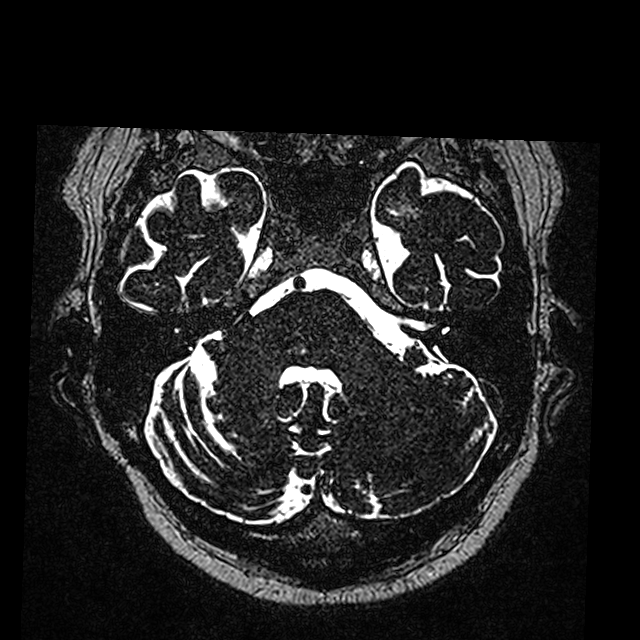
Axial 1.5 T MRI through the temporal bones and posterior fossa of a male patient; standard radiological display.
Heavily T2-weighted image, slice 40/72 from the bottom; slice spacing 0.6 mm.
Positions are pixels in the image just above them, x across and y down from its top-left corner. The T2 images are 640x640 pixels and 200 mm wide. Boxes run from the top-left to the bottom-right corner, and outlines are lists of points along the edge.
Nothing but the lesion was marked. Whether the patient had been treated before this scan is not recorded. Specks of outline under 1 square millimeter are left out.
There is a right-sided acoustic neuroma (vestibular schwannoma), box [226, 313, 252, 335]. It measures 9.7 x 3 mm on this slice (longest diameter and the width at right angles to it).
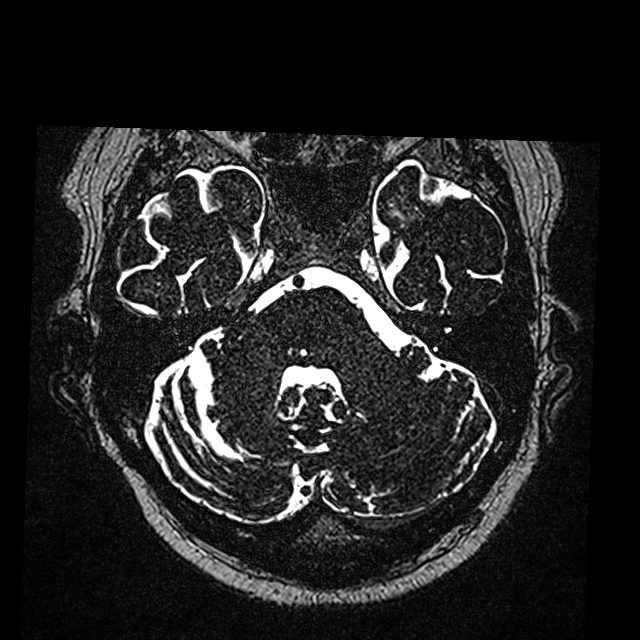
1.2 mm higher: slice 42/72.
The tumor on this image: outline (254, 312), (247, 313), (236, 325), (225, 331), (226, 342), (233, 342), (247, 330), (248, 326), (251, 324), (255, 315). It measures 13 x 4.8 mm on this slice (longest diameter and the width at right angles to it). Its signal is lower than that of CSF on this sequence.
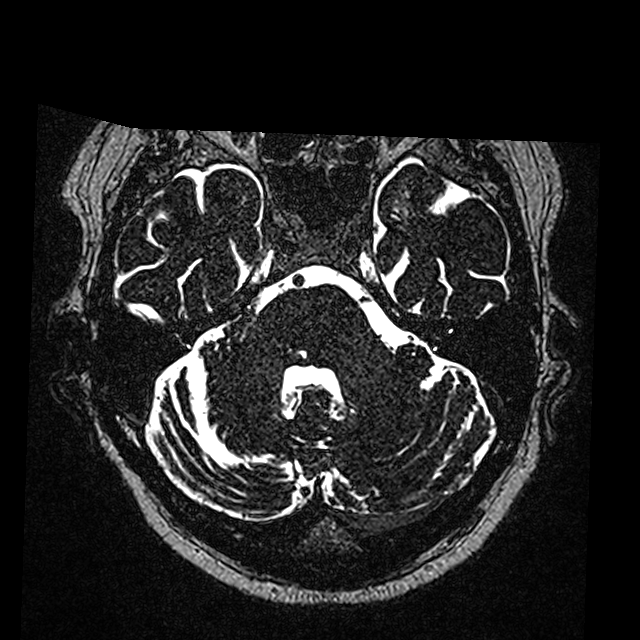
1.2 mm higher: slice 44/72.
The tumor on this image: outline (257, 310), (254, 307), (247, 308), (243, 317), (239, 321), (234, 322), (224, 328), (223, 334), (226, 336), (230, 336), (230, 335), (236, 334), (237, 332), (244, 329), (245, 326), (248, 325), (249, 322), (254, 318), (255, 314), (257, 313). It measures 13 x 4.8 mm on this slice (longest diameter and the width at right angles to it).
These levels pass through the upper part of a right acoustic neuroma (vestibular schwannoma) that spans 16 mm from bottom to top.